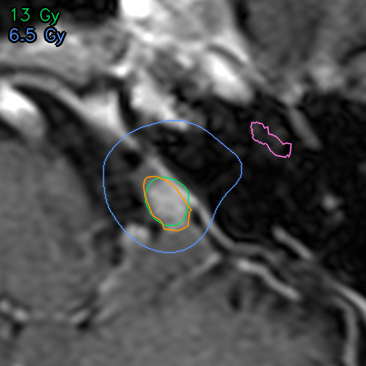
Radiosurgery plan review: outlines and dose lines on magnified axial MRI, field 50 mm wide, radiological orientation. 73-year-old woman.
Contrast-enhanced T1-weighted 3D gradient-echo, lower part of the target.
Findings:
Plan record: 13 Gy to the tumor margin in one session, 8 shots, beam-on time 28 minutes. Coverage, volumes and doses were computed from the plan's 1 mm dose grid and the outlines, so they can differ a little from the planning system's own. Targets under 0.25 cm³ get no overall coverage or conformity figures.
Orange: the target, a left vestibular schwannoma. Green: the 13 Gy prescription isodose line. Blue: the 6.5 Gy line, half the prescription. The pink line outlines the left cochlea. On this slice about 84% of the target is inside the prescription isodose, and the rest lies outside it. On this slice the 6.5 Gy line does not reach the cochlea.
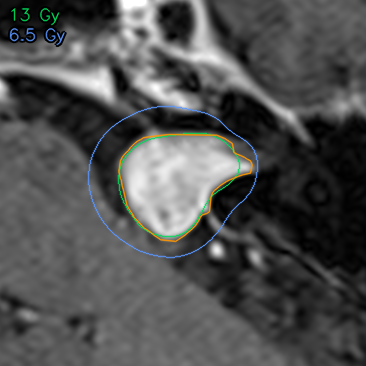
Contrast-enhanced T1-weighted 3D gradient-echo, largest cross-section of the target.
The prescription line covers about 94% of the target on this slice.
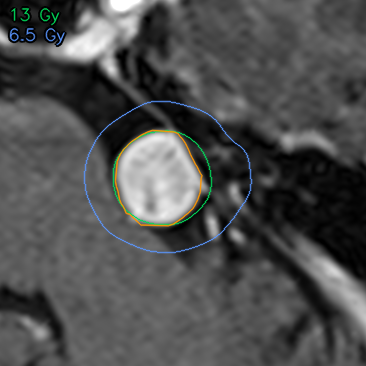
Contrast-enhanced T1-weighted 3D gradient-echo, upper part of the target.
The prescription line covers about 98% of the target on this slice.
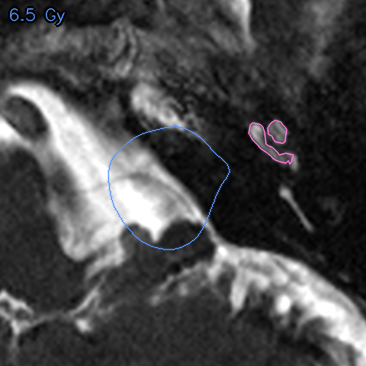
High-resolution T2-weighted (CISS), level of the cochlea.
On this slice the 6.5 Gy line does not reach the cochlea.
Impression:
The 13 Gy line is the 53% isodose (maximum about 25 Gy). It encloses 1.5 cm³ and covers about 95% of the 1.4 cm³ target, with selectivity near 0.88, a Paddick index near 0.84 and a gradient index near 3.0.
Whole-cochlea dose: mean ~2.8 Gy, maximum ~3.9 Gy.